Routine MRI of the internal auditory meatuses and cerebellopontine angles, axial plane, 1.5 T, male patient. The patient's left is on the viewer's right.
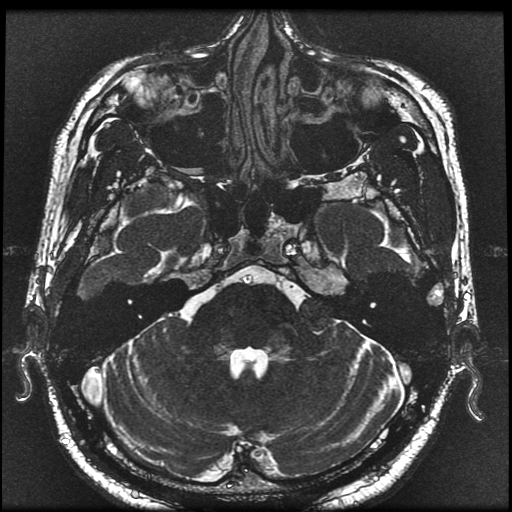
Slice 45 of 64, heavily T2-weighted 3D FIESTA (0.5 mm spacing, numbered from below).
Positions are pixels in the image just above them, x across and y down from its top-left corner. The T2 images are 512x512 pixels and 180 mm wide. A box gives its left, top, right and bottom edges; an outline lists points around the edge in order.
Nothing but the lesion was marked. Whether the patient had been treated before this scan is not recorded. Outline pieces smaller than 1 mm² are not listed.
There is a left-sided vestibular schwannoma (acoustic neuroma), outline [303,301], [299,307], [299,311], [302,313], [305,322], [310,326], [310,330], [312,331], [324,330], [325,327], [332,321], [333,309], [331,308], [331,306], [318,300], [308,299]. It measures 13 x 11 mm on this slice (longest diameter and the width at right angles to it). It is darker than the cerebrospinal fluid.
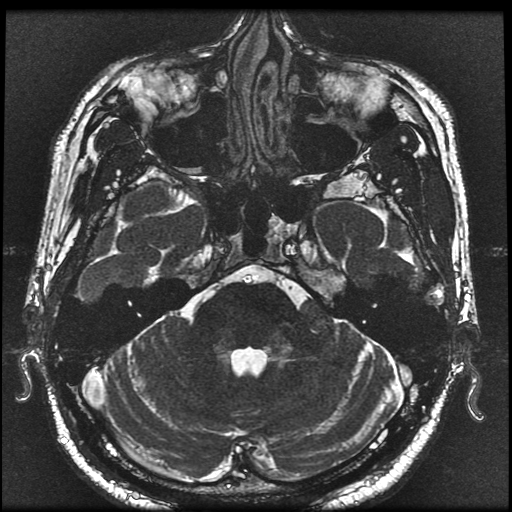
Slice 47 of 64, 1 mm higher.
The tumor on this image: outline [304,301], [301,306], [301,313], [303,314], [304,319], [307,321], [307,323], [316,331], [324,331], [326,328], [328,328], [332,323], [331,317], [313,301]. It measures 13 x 7.9 mm on this slice (longest diameter and the width at right angles to it).
These levels pass through the upper part of a left vestibular schwannoma (acoustic neuroma) that spans 12 mm from bottom to top.